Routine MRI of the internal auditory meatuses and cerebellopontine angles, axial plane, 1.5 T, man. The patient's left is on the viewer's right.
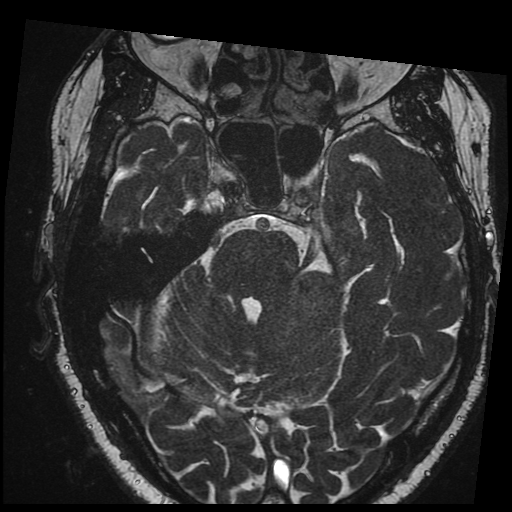
Heavily T2-weighted 3D FIESTA, slice 53 of 64 (counted upward, 0.5 mm apart).
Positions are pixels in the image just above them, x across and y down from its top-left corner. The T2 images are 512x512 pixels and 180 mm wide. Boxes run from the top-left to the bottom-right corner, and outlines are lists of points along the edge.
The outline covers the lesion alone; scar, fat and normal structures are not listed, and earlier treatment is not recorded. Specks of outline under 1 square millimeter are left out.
There is a left-sided vestibular schwannoma (acoustic neuroma), box x1=288, y1=272, x2=343, y2=327. On this slice it is 21 mm along its longest axis and 20 mm across. Its signal is lower than that of CSF on this sequence.
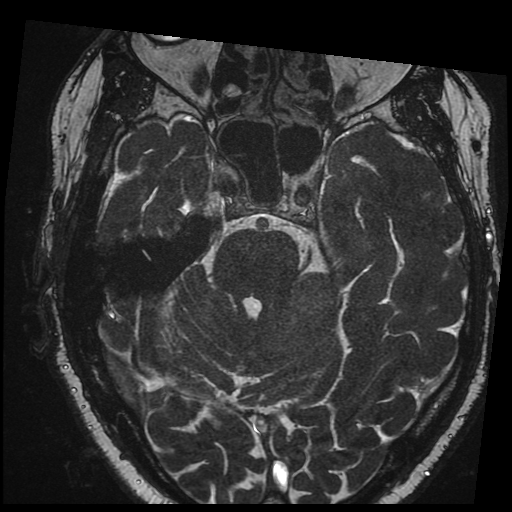
1 mm higher: slice 55/64.
The tumor on this image: box x1=290, y1=272, x2=338, y2=317. On this slice it is 18 mm along its longest axis and 17 mm across. Compared with the bright fluid it appears gray.
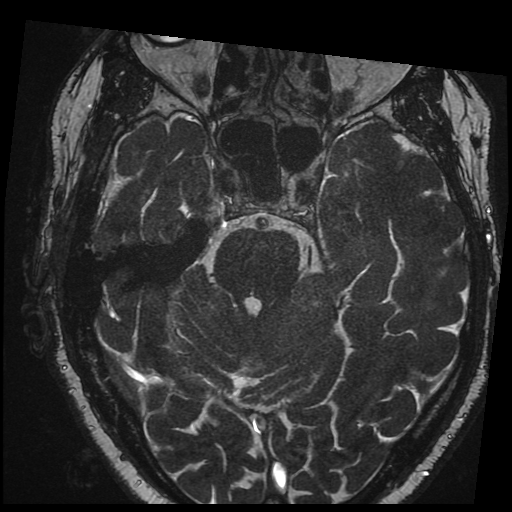
1 mm higher: slice 57/64.
The tumor on this image: box x1=293, y1=274, x2=330, y2=307. On this slice it is 15 mm along its longest axis and 11 mm across.
These levels pass through the upper part of a left vestibular schwannoma (acoustic neuroma) that spans 26 mm from bottom to top.